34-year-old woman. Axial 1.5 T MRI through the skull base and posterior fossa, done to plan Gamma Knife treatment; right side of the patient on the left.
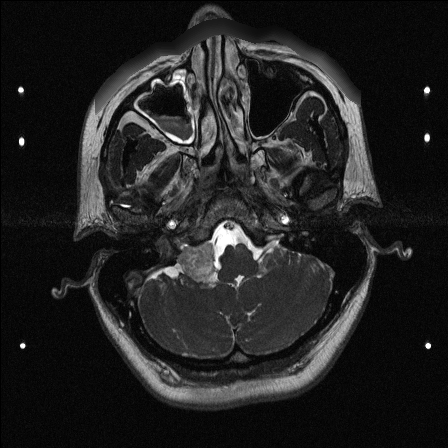
Heavily T2-weighted 3D CISS image, slice 19/80 from the bottom; slice spacing 1.5 mm.
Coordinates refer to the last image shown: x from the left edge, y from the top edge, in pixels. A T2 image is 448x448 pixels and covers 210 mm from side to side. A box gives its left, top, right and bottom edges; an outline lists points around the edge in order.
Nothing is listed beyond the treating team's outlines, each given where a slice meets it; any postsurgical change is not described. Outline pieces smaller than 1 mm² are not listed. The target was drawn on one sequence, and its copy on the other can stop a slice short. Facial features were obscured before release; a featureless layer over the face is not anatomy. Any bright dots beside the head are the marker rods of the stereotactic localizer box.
On the patient's right side there is a vestibular schwannoma: box x1=177, y1=242, x2=213, y2=282. It measures 19 x 17 mm on this slice (longest diameter and the width at right angles to it). It is darker than the cerebrospinal fluid.
This level passes through the lower part of the tumor, which is 28 mm tall in all.